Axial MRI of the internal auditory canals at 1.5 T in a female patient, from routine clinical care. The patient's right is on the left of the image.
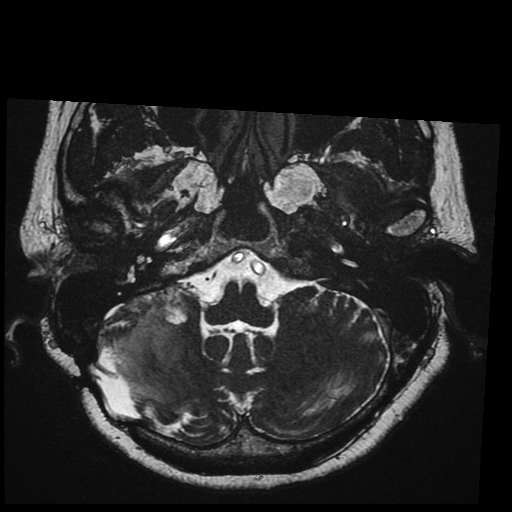
Heavily T2-weighted 3D FIESTA image, slice 21/64 from the bottom; slice spacing 0.5 mm.
Findings:
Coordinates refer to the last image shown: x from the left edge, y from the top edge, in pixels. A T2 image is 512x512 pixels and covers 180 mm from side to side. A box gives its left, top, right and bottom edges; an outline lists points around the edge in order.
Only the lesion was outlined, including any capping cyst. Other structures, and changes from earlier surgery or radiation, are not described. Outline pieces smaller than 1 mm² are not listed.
Vestibular schwannoma on the right, box x1=167, y1=275, x2=177, y2=286. Longest in-plane diameter 4.5 mm, perpendicular width 3 mm. The tumor's outline begins on this slice and continues upward.
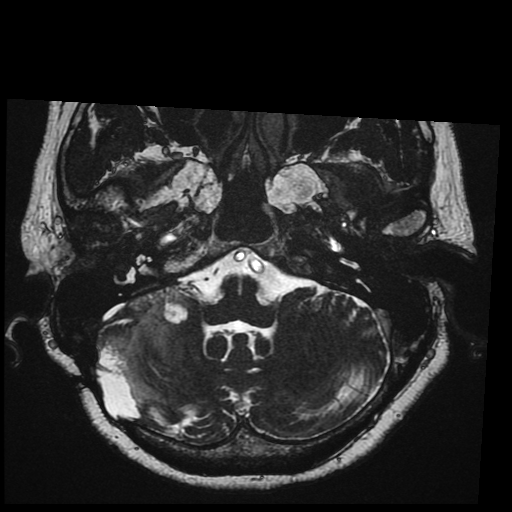
Slice 23 of 64, 1 mm higher.
Tumor: box x1=158, y1=273, x2=178, y2=285. Longest in-plane diameter 8 mm, perpendicular width 4.5 mm.
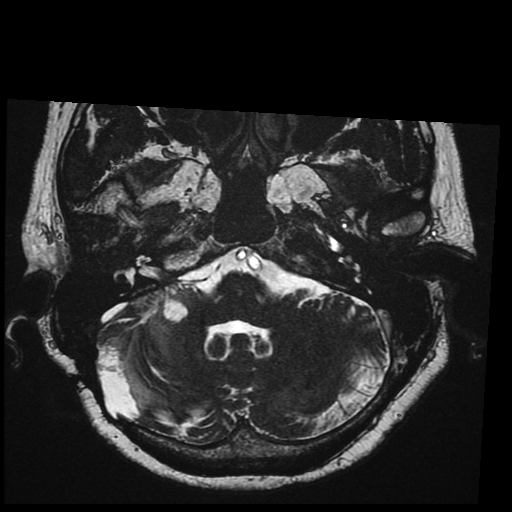
Slice 25 of 64, 1 mm higher.
Tumor: outline (x=158, y=272), (x=158, y=275), (x=160, y=277), (x=160, y=282), (x=164, y=285), (x=164, y=287), (x=169, y=286), (x=169, y=285), (x=173, y=285), (x=178, y=282), (x=178, y=280), (x=175, y=278), (x=175, y=275), (x=170, y=271), (x=161, y=270). Longest in-plane diameter 7.8 mm, perpendicular width 5.9 mm.
Summary:
These levels pass through the lower part of a right vestibular schwannoma that spans 12 mm from bottom to top.